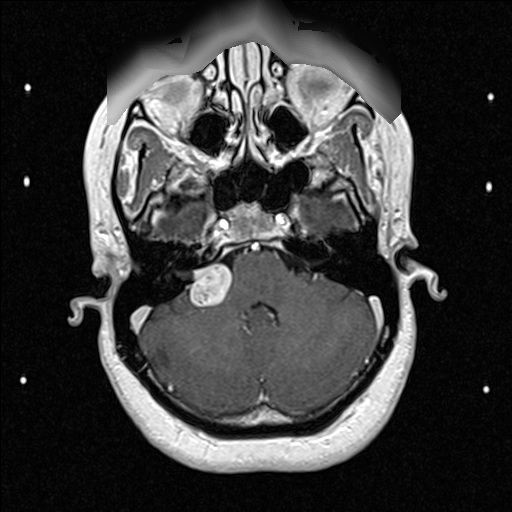
Stereotactic planning MRI (1.5 T), axial, 38-year-old woman. Standard radiological display.
Post-gadolinium T1-weighted, slice 40 of 120 (counted upward, 1.5 mm apart).
FINDINGS:
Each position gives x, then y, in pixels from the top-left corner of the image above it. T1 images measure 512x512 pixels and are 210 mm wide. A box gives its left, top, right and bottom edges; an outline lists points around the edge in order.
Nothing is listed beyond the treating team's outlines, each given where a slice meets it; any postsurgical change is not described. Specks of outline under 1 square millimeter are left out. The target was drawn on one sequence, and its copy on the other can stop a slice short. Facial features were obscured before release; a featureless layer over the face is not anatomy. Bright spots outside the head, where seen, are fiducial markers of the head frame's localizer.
Vestibular schwannoma on the right, outline (226 267), (231 274), (231 283), (223 301), (219 304), (211 306), (197 306), (193 304), (190 299), (191 287), (195 281), (194 271), (215 264). Longest in-plane diameter 20 mm, perpendicular width 17 mm. The lesion enhances.
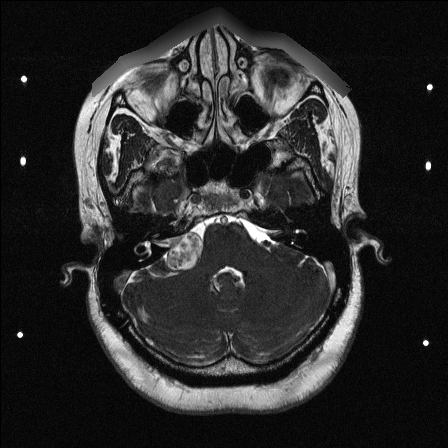
The matching thin-slice T2-weighted CISS slice (31 of 80).
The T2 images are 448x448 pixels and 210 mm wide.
Tumor: outline (198 235), (202 242), (202 250), (195 265), (192 268), (184 270), (172 270), (169 268), (167 264), (167 253), (171 248), (170 239), (188 233). Longest in-plane diameter 20 mm, perpendicular width 17 mm.
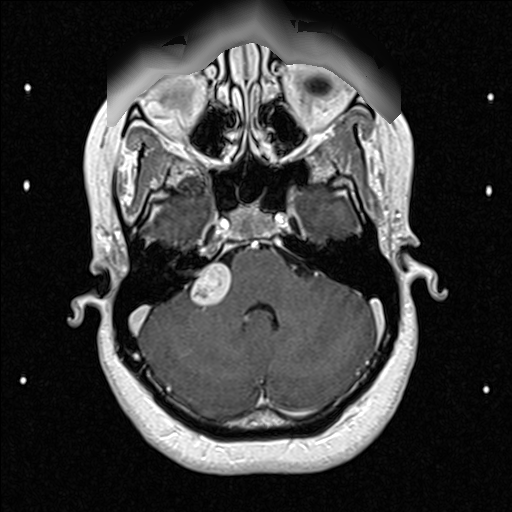
Next slice up, post-gadolinium T1-weighted (41 of 120).
Tumor: outline (228 268), (230 274), (230 286), (220 302), (206 306), (197 304), (192 300), (192 289), (199 277), (196 274), (197 272), (201 271), (214 263), (221 263). Longest in-plane diameter 20 mm, perpendicular width 15 mm.
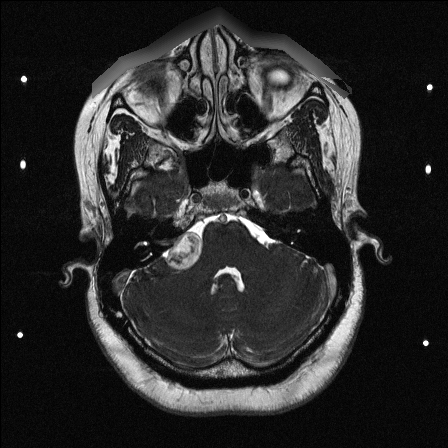
The matching thin-slice T2-weighted CISS slice (32 of 80).
Tumor: outline (194 233), (200 237), (202 242), (202 250), (199 258), (194 265), (189 269), (180 270), (172 268), (168 264), (167 261), (170 251), (175 245), (171 242), (186 233). Longest in-plane diameter 20 mm, perpendicular width 15 mm.
Summary:
Largest axial size 20 x 17 mm, craniocaudal extent 16 mm, volume 2.5 cm³ (from the T1 outlines on all slices).